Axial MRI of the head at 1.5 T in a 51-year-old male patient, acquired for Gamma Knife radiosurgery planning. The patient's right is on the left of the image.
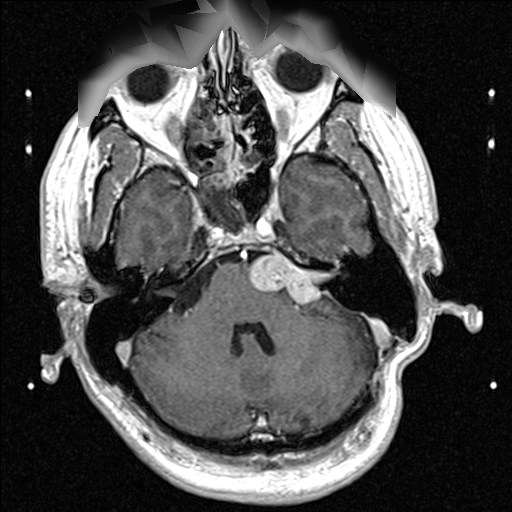
Contrast-enhanced T1-weighted 3D gradient-echo, slice 29 of 120 (counted upward, 1.5 mm apart).
Findings:
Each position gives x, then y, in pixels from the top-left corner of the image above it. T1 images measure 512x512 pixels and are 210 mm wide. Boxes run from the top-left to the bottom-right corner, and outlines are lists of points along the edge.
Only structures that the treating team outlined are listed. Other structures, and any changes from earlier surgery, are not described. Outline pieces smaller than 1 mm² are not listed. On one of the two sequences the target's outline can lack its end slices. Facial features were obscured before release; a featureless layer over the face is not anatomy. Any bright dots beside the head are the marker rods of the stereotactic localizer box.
On the patient's left side there is a vestibular schwannoma: outline (249 270), (261 257), (275 254), (283 256), (306 272), (327 274), (329 277), (318 287), (321 292), (320 298), (303 304), (297 302), (287 289), (282 288), (266 291), (257 289), (249 279). It measures 33 x 20 mm on this slice (longest diameter and the width at right angles to it). The lesion enhances.
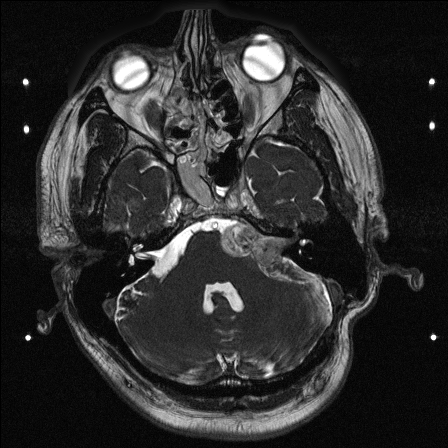
Nearly the same level, thin-slice T2-weighted CISS, slice 19/80.
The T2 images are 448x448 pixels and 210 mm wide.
The tumor on this image: outline (290 242), (280 251), (282 257), (280 261), (267 266), (259 263), (252 254), (247 252), (237 255), (228 254), (220 244), (222 235), (228 227), (243 223), (250 225), (268 238), (289 240). It measures 33 x 21 mm on this slice (longest diameter and the width at right angles to it). Compared with the bright fluid it appears gray.
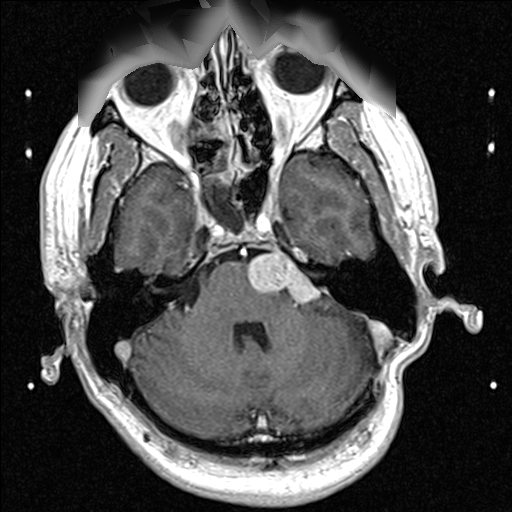
Slice 30 of 120, contrast-enhanced T1-weighted 3D gradient-echo.
The tumor on this image: outline (314 300), (309 303), (299 303), (288 290), (283 289), (277 292), (258 291), (248 279), (249 265), (252 260), (265 254), (274 252), (284 255), (317 291). It measures 30 x 18 mm on this slice (longest diameter and the width at right angles to it). It enhances strongly and fairly evenly.
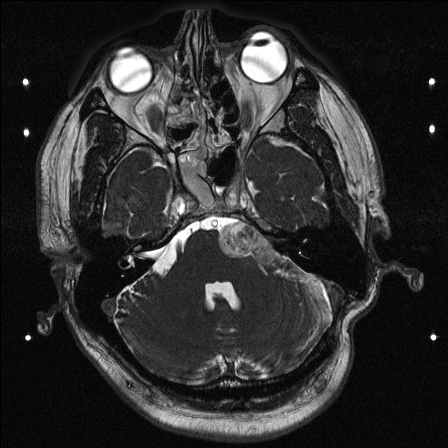
Nearly the same level, thin-slice T2-weighted CISS, slice 20/80.
The tumor on this image: outline (278 259), (277 262), (267 266), (261 265), (253 254), (248 253), (244 255), (234 256), (227 255), (219 244), (220 233), (230 224), (241 221), (250 224), (280 250), (278 252). It measures 30 x 18 mm on this slice (longest diameter and the width at right angles to it). Compared with the bright fluid it appears gray.
Impression:
These levels pass through the middle part of the tumor, which is 26 mm tall in all.